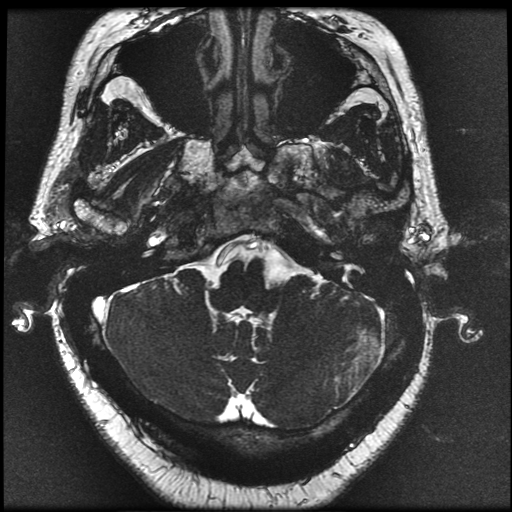
Axial 1.5 T MRI through the temporal bones and posterior fossa of a female patient; standard radiological display.
High-resolution T2-weighted (FIESTA), slice 24 of 56 (counted upward, 0.5 mm apart).
FINDINGS:
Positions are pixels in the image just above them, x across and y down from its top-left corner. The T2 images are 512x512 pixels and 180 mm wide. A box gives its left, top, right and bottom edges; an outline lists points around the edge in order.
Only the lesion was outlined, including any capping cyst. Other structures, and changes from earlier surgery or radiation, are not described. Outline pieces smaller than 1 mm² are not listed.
On the patient's left side there is a vestibular schwannoma (acoustic neuroma): outline [341, 262], [321, 263], [321, 264], [317, 265], [316, 267], [310, 267], [310, 269], [313, 271], [313, 275], [318, 275], [318, 273], [320, 271], [330, 271], [330, 270], [340, 269], [341, 268]. On this slice it is 11 mm along its longest axis and 3.8 mm across.
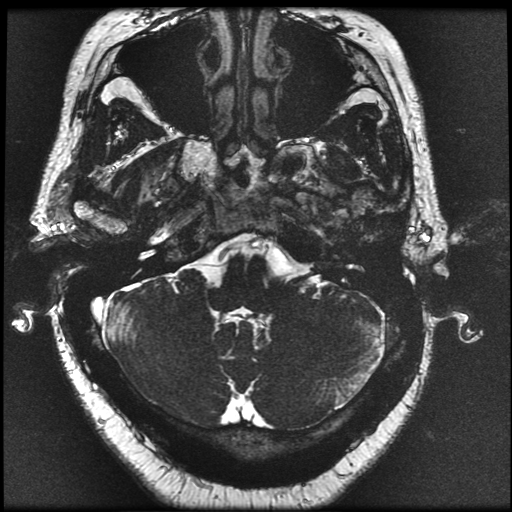
Slice 26 of 56, 1 mm higher.
Tumor: box left=311, top=262, right=344, bottom=273. On this slice it is 12 mm along its longest axis and 4.3 mm across.
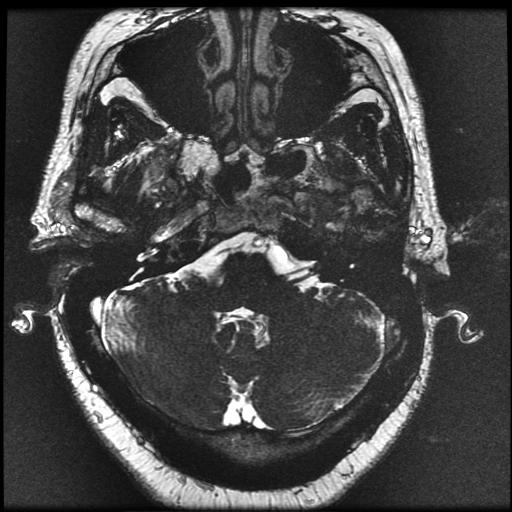
Slice 28 of 56, 1 mm higher.
Tumor: box left=314, top=262, right=331, bottom=274. On this slice it is 6.2 mm along its longest axis and 4.4 mm across.
Impression:
These levels pass through most of the tumor, which is 3.5 mm tall in all.